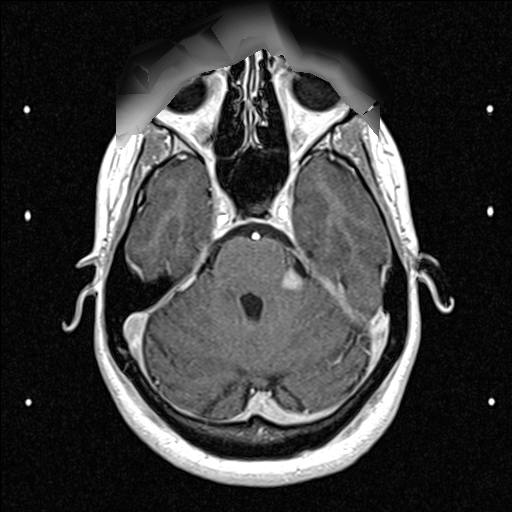
Stereotactic planning MRI (1.5 T), axial, 29-year-old woman. Standard radiological display.
Contrast-enhanced T1-weighted, slice 39 of 120 (counted upward, 1.5 mm apart).
Findings:
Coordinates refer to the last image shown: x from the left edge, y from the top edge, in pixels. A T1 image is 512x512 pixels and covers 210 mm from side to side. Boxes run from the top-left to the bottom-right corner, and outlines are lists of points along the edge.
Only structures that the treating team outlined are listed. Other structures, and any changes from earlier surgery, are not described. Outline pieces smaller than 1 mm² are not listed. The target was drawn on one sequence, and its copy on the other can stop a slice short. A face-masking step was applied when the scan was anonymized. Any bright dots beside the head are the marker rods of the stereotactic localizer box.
On the patient's left side there is an acoustic neuroma (vestibular schwannoma): outline [289,270], [293,270], [301,280], [302,285], [299,289], [284,288], [282,286], [282,281], [285,273]. It measures 9.1 x 8.4 mm on this slice (longest diameter and the width at right angles to it). The lesion enhances fairly homogeneously.
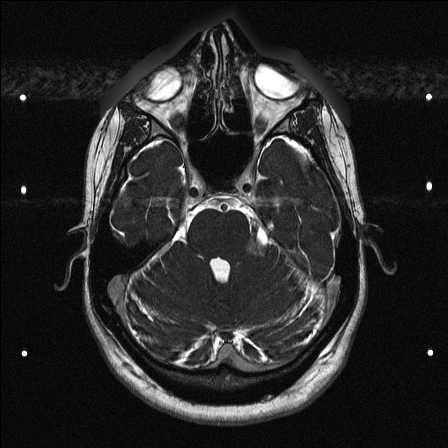
The matching CISS slice (38 of 80).
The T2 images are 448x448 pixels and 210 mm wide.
The tumor on this image: outline [262,255], [249,254], [246,252], [249,241], [253,237], [256,238], [264,246], [264,250]. It measures 9.1 x 8.4 mm on this slice (longest diameter and the width at right angles to it). Its signal is lower than that of CSF on this sequence.
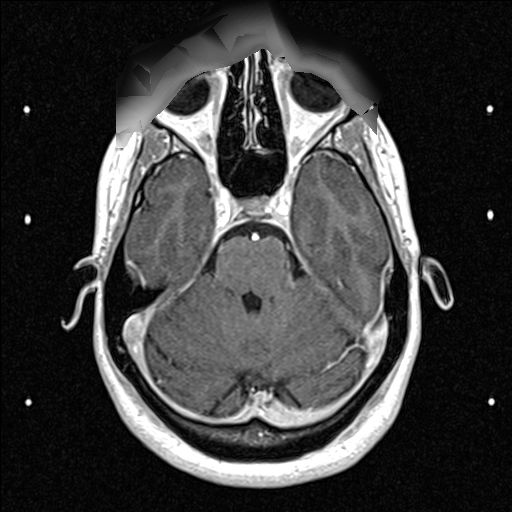
Slice 40 of 120, contrast-enhanced T1-weighted.
The tumor on this image: box {"left": 289, "top": 280, "right": 294, "bottom": 288}. It measures 3.4 x 1.7 mm on this slice (longest diameter and the width at right angles to it). The lesion enhances. This slice clips the upper edge of the tumor.
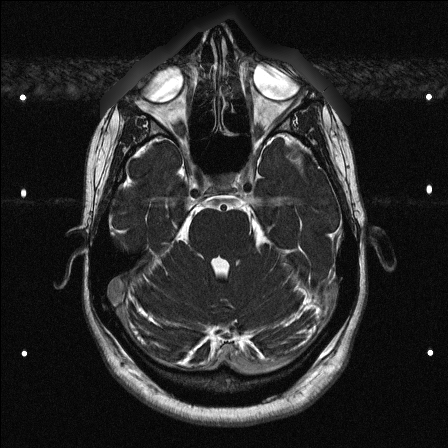
The matching CISS slice (39 of 80).
The tumor on this image: box {"left": 253, "top": 246, "right": 257, "bottom": 253}. It measures 3.5 x 1.7 mm on this slice (longest diameter and the width at right angles to it).
IMPRESSION:
These levels pass through the upper part of a left acoustic neuroma (vestibular schwannoma) that spans 20 mm from bottom to top.